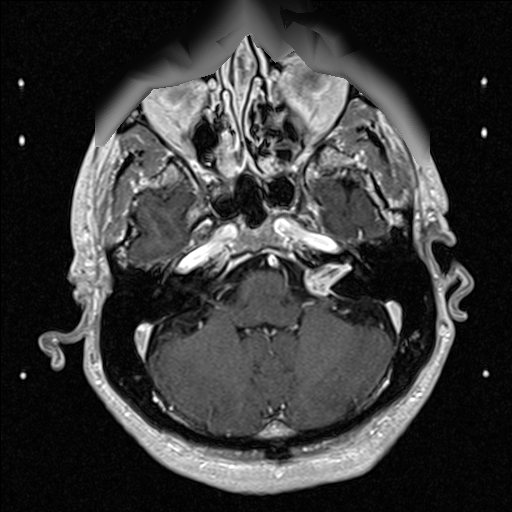
MRI through the posterior fossa, axial plane, 1.5 T. 62-year-old male patient; planning study for stereotactic radiosurgery. Anterior is up and the patient's left is on the viewer's right.
Slice 35 of 120, contrast-enhanced T1-weighted (1.5 mm spacing, numbered from below).
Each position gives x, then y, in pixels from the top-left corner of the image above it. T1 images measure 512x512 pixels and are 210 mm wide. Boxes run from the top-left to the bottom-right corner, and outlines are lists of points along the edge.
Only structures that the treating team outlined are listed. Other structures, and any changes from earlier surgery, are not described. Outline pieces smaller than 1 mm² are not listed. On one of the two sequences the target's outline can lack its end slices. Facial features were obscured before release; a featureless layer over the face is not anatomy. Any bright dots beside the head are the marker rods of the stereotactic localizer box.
Vestibular schwannoma on the left, box left=304, top=264, right=350, bottom=296. Longest in-plane diameter 20 mm, perpendicular width 12 mm. Enhancement is heterogeneous, with some poorly enhancing parts.
Left cochlea: box left=341, top=256, right=353, bottom=262.
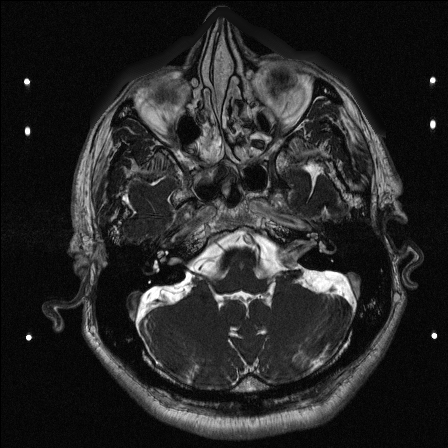
Nearly the same level, CISS, slice 39/80.
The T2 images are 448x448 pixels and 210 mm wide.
Tumor: box left=276, top=240, right=313, bottom=268. Longest in-plane diameter 18 mm, perpendicular width 11 mm. Compared with the bright fluid it appears gray.
Left cochlea: box left=307, top=233, right=318, bottom=239.
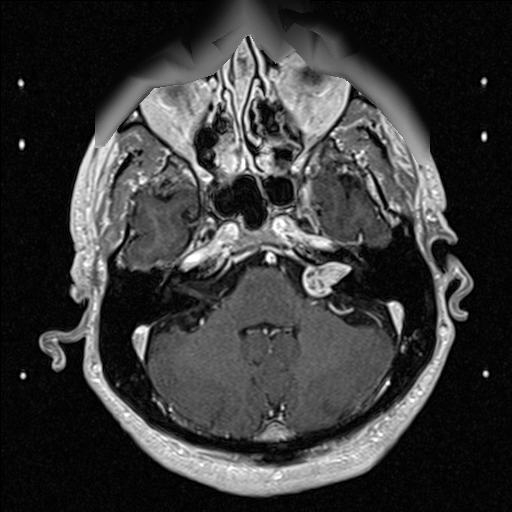
Contrast-enhanced T1-weighted, one slice higher (36/120).
Tumor: box left=303, top=262, right=352, bottom=297. Longest in-plane diameter 21 mm, perpendicular width 14 mm. It enhances and is brighter than brain.
Left cochlea: box left=343, top=257, right=352, bottom=262.
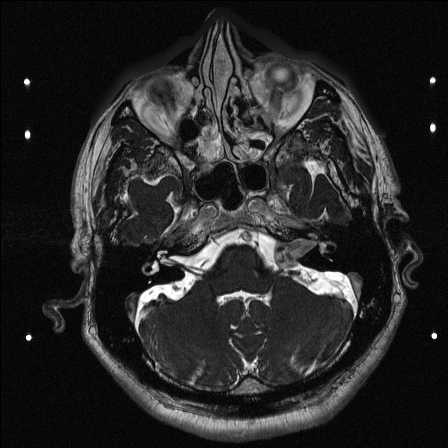
Nearly the same level, CISS, slice 40/80.
Tumor: box left=274, top=239, right=316, bottom=269. Longest in-plane diameter 21 mm, perpendicular width 13 mm. Compared with the bright fluid it appears gray.
Left cochlea: box left=308, top=233, right=318, bottom=239.
Largest axial size 21 x 14 mm, craniocaudal extent 14 mm, volume 1.3 cm³ (from the T1 outlines on all slices).
The shortest distance from the tumor to the cochlea, over all slices, is 1.7 mm.